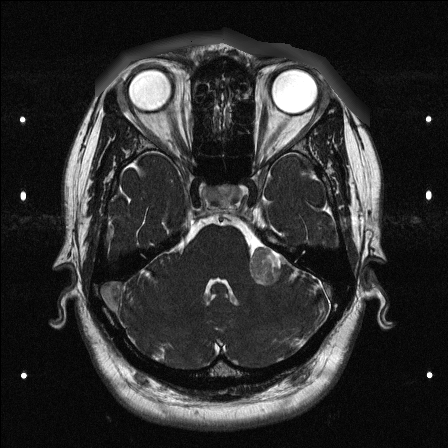
Axial MRI of the head at 1.5 T in a 52-year-old woman, acquired for Gamma Knife radiosurgery planning. The patient's right is on the left of the image.
Heavily T2-weighted 3D CISS, slice 33 of 80 (counted upward, 1.5 mm apart).
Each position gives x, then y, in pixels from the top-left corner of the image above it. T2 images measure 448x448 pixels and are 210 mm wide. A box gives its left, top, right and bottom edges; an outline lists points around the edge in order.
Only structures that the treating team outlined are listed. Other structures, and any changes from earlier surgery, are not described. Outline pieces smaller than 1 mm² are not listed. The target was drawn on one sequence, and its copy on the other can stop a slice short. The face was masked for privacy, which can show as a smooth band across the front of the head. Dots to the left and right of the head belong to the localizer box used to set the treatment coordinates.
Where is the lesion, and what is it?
Vestibular schwannoma on the left, outline (269,285), (261,285), (257,283), (250,275), (249,261), (254,251), (259,247), (264,247), (272,251), (273,253), (273,264), (280,269), (277,279). Longest in-plane diameter 18 mm, perpendicular width 14 mm. Compared with the bright fluid it appears gray.
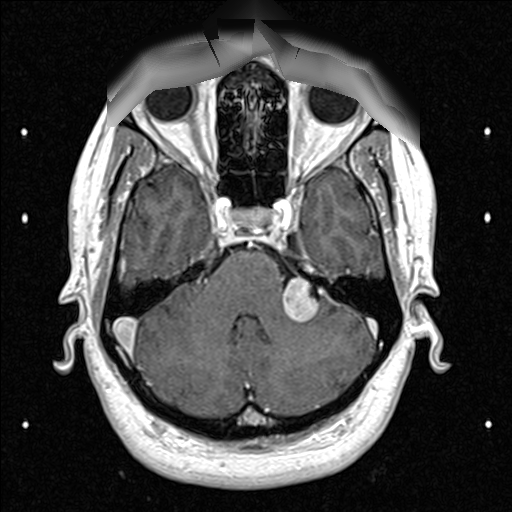
Nearly the same level, contrast-enhanced T1-weighted 3D gradient-echo, slice 40/120.
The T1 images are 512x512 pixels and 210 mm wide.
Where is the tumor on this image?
Tumor: outline (299,277), (309,282), (310,285), (310,297), (315,299), (319,304), (315,315), (308,320), (302,322), (295,321), (289,317), (285,312), (282,301), (283,294), (290,281). Longest in-plane diameter 19 mm, perpendicular width 15 mm. Enhancement is strong and mostly uniform.
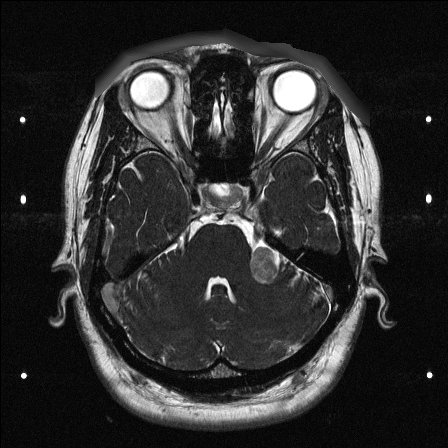
Next slice up, heavily T2-weighted 3D CISS (34 of 80).
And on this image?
Tumor: outline (270,283), (260,283), (253,278), (251,274), (250,260), (254,252), (258,247), (267,248), (271,249), (273,252), (274,262), (278,267), (277,275). Longest in-plane diameter 18 mm, perpendicular width 13 mm. Compared with the bright fluid it appears gray.
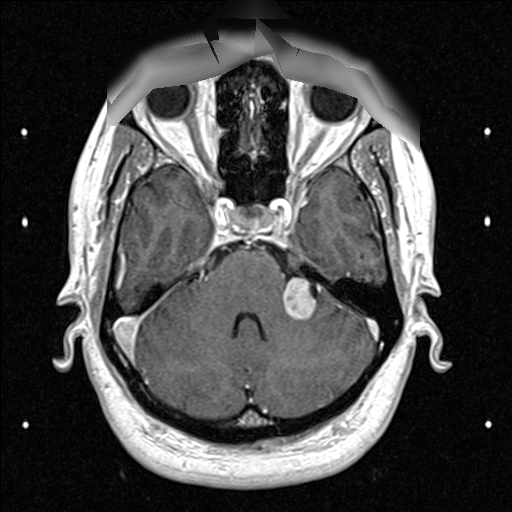
Nearly the same level, contrast-enhanced T1-weighted 3D gradient-echo, slice 41/120.
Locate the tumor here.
Tumor: outline (292,278), (303,279), (307,281), (310,284), (311,295), (316,300), (315,310), (307,320), (295,320), (285,311), (283,294), (287,284). Longest in-plane diameter 18 mm, perpendicular width 13 mm. It enhances strongly and fairly evenly.
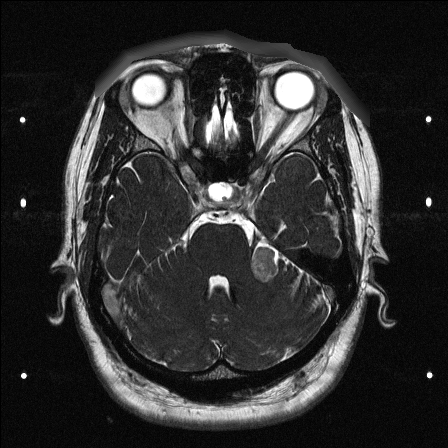
Next slice up, heavily T2-weighted 3D CISS (35 of 80).
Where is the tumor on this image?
Tumor: outline (269,281), (262,281), (256,278), (251,270), (251,260), (253,255), (257,249), (261,247), (268,247), (274,252), (274,261), (278,268), (278,271), (276,275). Longest in-plane diameter 16 mm, perpendicular width 12 mm. Compared with the bright fluid it appears gray.
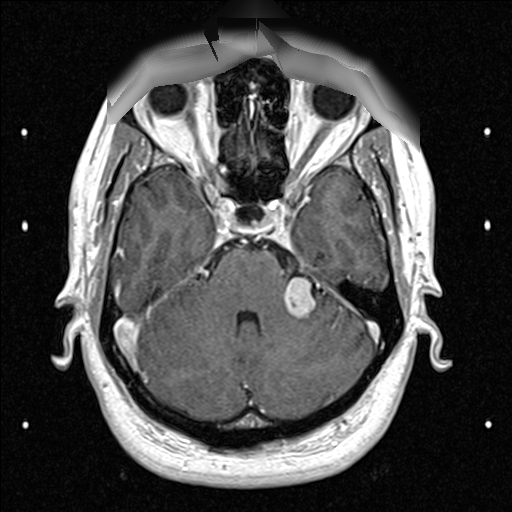
Nearly the same level, contrast-enhanced T1-weighted 3D gradient-echo, slice 42/120.
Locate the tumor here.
Tumor: outline (297,318), (288,312), (285,305), (286,287), (291,280), (296,277), (305,278), (311,284), (311,294), (316,302), (315,308), (305,318). Longest in-plane diameter 17 mm, perpendicular width 13 mm. The lesion enhances.
The tumor is at its widest on T1 slice 40: 19 x 15 mm. Over all slices it is 20 mm tall, with a volume of 2.5 cm³.